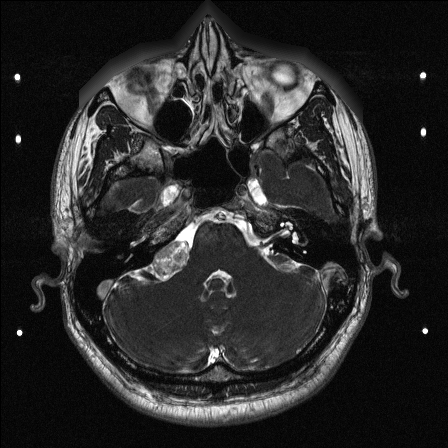
MRI through the posterior fossa, axial plane, 1.5 T. 32-year-old man; planning study for stereotactic radiosurgery. Anterior is up and the patient's left is on the viewer's right.
CISS, slice 34 of 80 (counted upward, 1.5 mm apart).
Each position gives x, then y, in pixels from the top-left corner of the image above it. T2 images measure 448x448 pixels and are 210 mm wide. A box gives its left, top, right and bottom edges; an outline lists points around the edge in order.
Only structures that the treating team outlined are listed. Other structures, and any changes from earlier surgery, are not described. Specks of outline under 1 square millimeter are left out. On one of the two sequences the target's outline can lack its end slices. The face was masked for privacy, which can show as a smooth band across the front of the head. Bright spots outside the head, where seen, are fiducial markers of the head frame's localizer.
Right acoustic neuroma (vestibular schwannoma): box {"left": 152, "top": 240, "right": 189, "bottom": 281}. It measures 22 x 14 mm on this slice (longest diameter and the width at right angles to it).
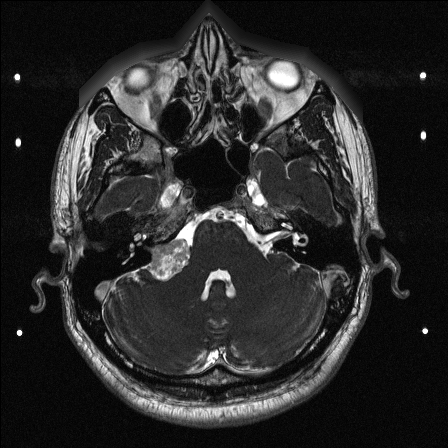
Next slice up, CISS (35 of 80).
Tumor: box {"left": 151, "top": 240, "right": 190, "bottom": 281}. It measures 22 x 16 mm on this slice (longest diameter and the width at right angles to it).
These levels pass through the lower part of a right acoustic neuroma (vestibular schwannoma) that spans 16 mm from bottom to top.